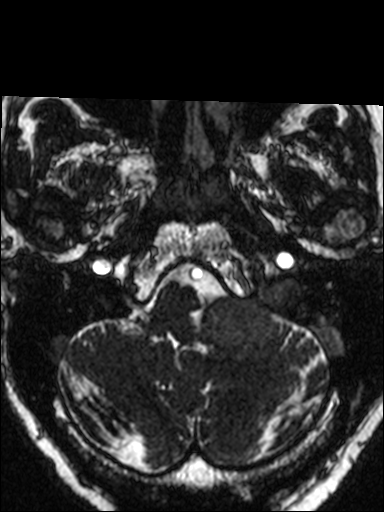
Axial 1.5 T MRI through the temporal bones and posterior fossa of a man; standard radiological display.
Slice 33 of 88, high-resolution T2-weighted (CISS) (0.7 mm spacing, numbered from below).
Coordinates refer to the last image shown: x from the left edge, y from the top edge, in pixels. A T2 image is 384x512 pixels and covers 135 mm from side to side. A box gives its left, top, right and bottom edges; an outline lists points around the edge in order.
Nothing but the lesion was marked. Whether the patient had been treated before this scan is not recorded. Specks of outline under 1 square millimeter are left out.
On the patient's left side there is a vestibular schwannoma: box {"left": 202, "top": 297, "right": 278, "bottom": 350}. Longest in-plane diameter 27 mm, perpendicular width 19 mm. Compared with the bright fluid it appears gray.
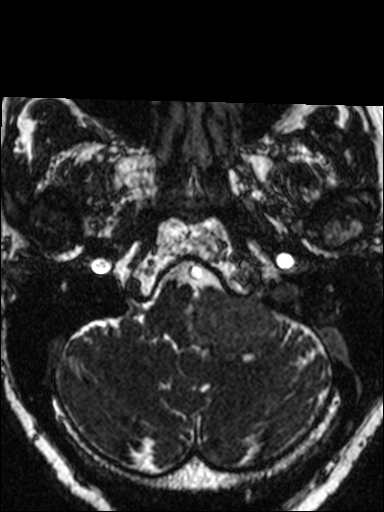
Slice 35 of 88.
The tumor on this image: box {"left": 194, "top": 287, "right": 278, "bottom": 362}. Longest in-plane diameter 32 mm, perpendicular width 24 mm.
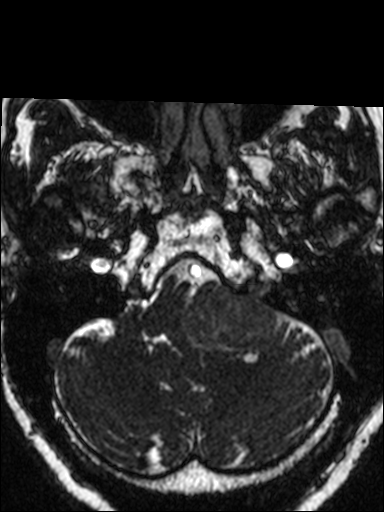
Slice 37 of 88.
The tumor on this image: box {"left": 180, "top": 279, "right": 277, "bottom": 365}. Longest in-plane diameter 36 mm, perpendicular width 26 mm.
These levels pass through the lower part of a left vestibular schwannoma that spans 43 mm from bottom to top.